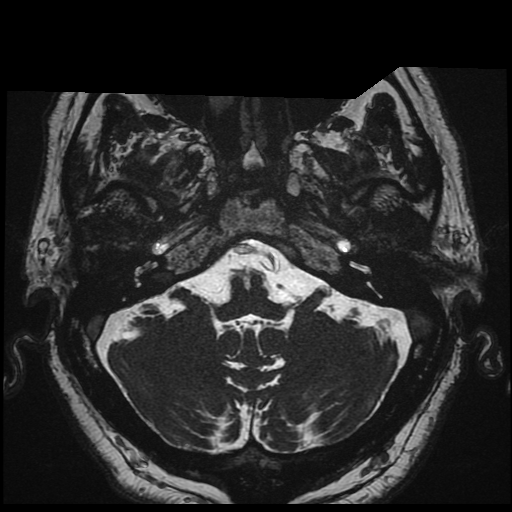
Routine clinical MRI of the inner ear region (axial, 1.5 T), man; right side of the patient on the left.
Heavily T2-weighted 3D FIESTA image, slice 20/64 from the bottom; slice spacing 0.5 mm.
Findings:
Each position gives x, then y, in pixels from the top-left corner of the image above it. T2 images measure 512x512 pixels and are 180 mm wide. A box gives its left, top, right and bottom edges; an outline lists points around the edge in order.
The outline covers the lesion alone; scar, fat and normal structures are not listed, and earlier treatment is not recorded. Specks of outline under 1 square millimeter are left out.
Right vestibular schwannoma: box [149, 270, 172, 284]. On this slice it is 8.9 mm along its longest axis and 5.4 mm across. This slice clips the lower edge of the tumor.
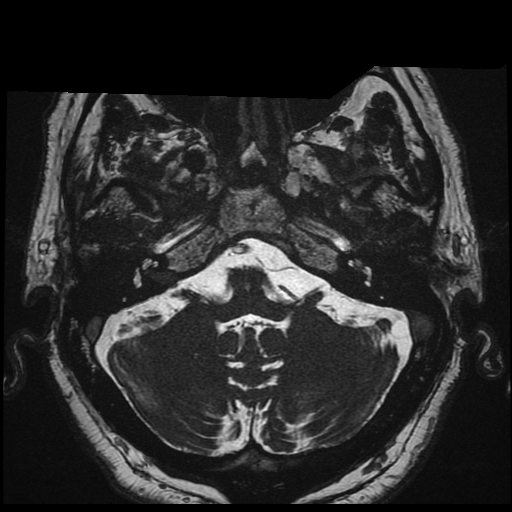
Slice 22 of 64, 1 mm higher.
Tumor: box [146, 266, 178, 287]. On this slice it is 12 mm along its longest axis and 6.4 mm across. Its signal is lower than that of CSF on this sequence.
Impression:
These levels pass through the lower part of the tumor, which is 9 mm tall in all.